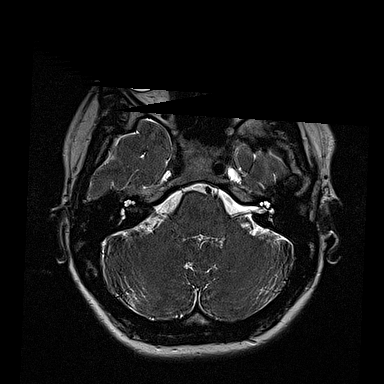
Axial 3 T MRI through the temporal bones and posterior fossa of a female patient; standard radiological display.
Slice 21 of 52, heavily T2-weighted (0.5 mm spacing, numbered from below).
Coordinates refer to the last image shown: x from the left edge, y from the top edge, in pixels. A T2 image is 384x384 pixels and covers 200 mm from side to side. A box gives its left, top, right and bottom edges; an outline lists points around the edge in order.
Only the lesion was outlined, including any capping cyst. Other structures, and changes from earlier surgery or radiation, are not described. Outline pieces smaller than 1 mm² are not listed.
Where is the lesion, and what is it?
There is a right-sided vestibular schwannoma, box {"left": 129, "top": 207, "right": 143, "bottom": 214}. Longest in-plane diameter 8.1 mm, perpendicular width 3.9 mm.
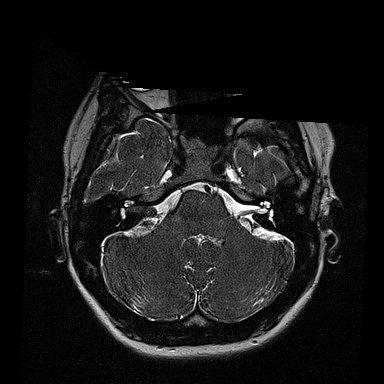
Slice 23 of 52, 1 mm higher.
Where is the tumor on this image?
The tumor on this image: box {"left": 129, "top": 206, "right": 157, "bottom": 217}. Longest in-plane diameter 15 mm, perpendicular width 5.8 mm. Compared with the bright fluid it appears gray.
These levels pass through the lower part of the tumor, which is 5.5 mm tall in all.